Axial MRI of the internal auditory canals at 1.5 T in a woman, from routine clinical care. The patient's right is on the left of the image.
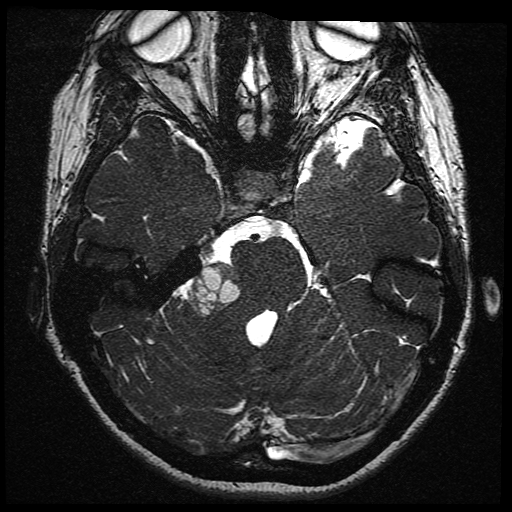
FIESTA image, slice 72/96 from the bottom; slice spacing 0.4 mm.
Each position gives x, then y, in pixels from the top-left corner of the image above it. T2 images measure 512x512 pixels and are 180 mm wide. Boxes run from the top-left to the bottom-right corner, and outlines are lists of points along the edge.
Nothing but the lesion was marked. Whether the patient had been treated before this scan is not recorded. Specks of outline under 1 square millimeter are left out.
Acoustic neuroma (vestibular schwannoma) on the right, box {"x1": 189, "y1": 263, "x2": 241, "y2": 317}. On this slice it is 22 mm along its longest axis and 18 mm across. It is darker than the cerebrospinal fluid.
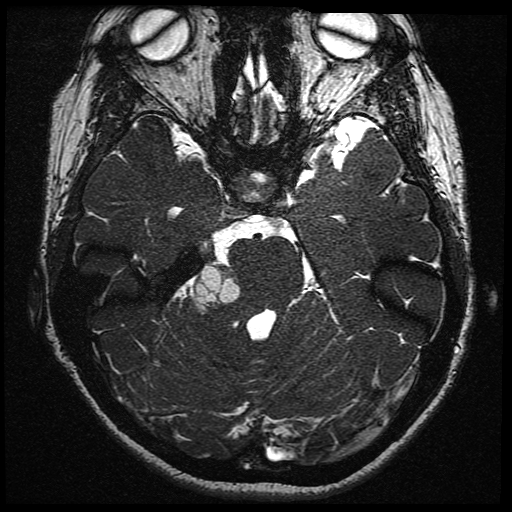
Slice 75 of 96, 1.2 mm higher.
Tumor: box {"x1": 192, "y1": 265, "x2": 241, "y2": 312}. On this slice it is 19 mm along its longest axis and 17 mm across. It is darker than the cerebrospinal fluid.
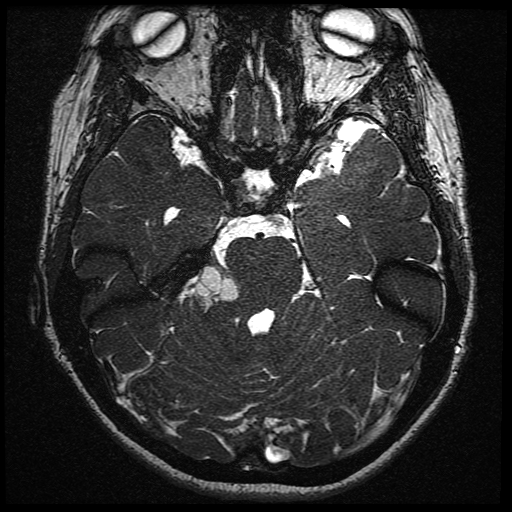
Slice 78 of 96, 1.2 mm higher.
Tumor: box {"x1": 196, "y1": 266, "x2": 241, "y2": 307}. On this slice it is 18 mm along its longest axis and 14 mm across.
These levels pass through the upper part of the tumor, which is 33 mm tall in all.